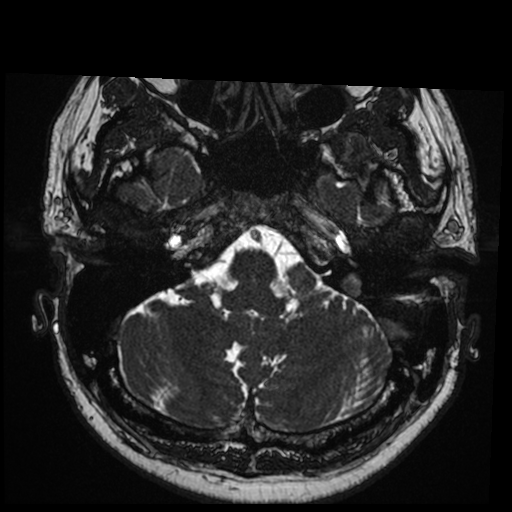
Routine clinical MRI of the inner ear region (axial, 1.5 T), man; right side of the patient on the left.
High-resolution T2-weighted (FIESTA) image, slice 48/116 from the bottom; slice spacing 0.5 mm.
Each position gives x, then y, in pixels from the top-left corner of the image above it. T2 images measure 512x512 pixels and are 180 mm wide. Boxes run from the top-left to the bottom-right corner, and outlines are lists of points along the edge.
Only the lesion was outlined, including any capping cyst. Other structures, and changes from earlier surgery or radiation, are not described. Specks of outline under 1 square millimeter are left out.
On the patient's left side there is a vestibular schwannoma (acoustic neuroma): box x1=287, y1=264, x2=316, y2=293. On this slice it is 12 mm along its longest axis and 9.5 mm across. It is darker than the cerebrospinal fluid.
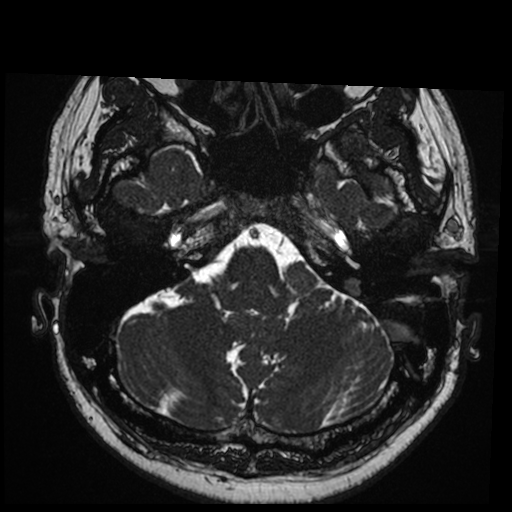
Slice 50 of 116, 1 mm higher.
The tumor on this image: box x1=284, y1=262, x2=316, y2=294. On this slice it is 13 mm along its longest axis and 11 mm across. Compared with the bright fluid it appears gray.
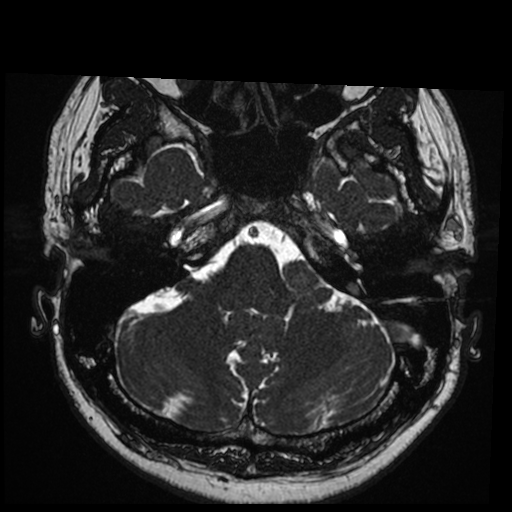
Slice 52 of 116, 1 mm higher.
The tumor on this image: box x1=282, y1=259, x2=319, y2=295. On this slice it is 14 mm along its longest axis and 12 mm across. Its signal is lower than that of CSF on this sequence.
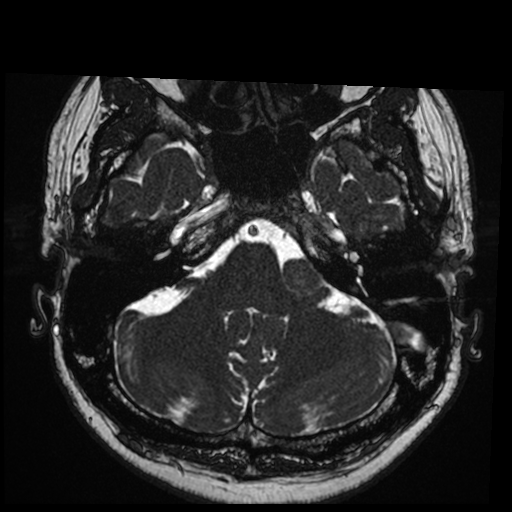
Slice 54 of 116, 1 mm higher.
The tumor on this image: box x1=283, y1=259, x2=322, y2=298. On this slice it is 16 mm along its longest axis and 12 mm across.
These levels pass through the lower part of a left vestibular schwannoma (acoustic neuroma) that spans 16 mm from bottom to top.